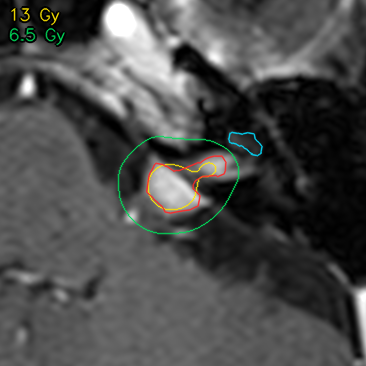
Radiosurgery plan review: outlines and dose lines on magnified axial MRI, field 50 mm wide, radiological orientation. 71-year-old female patient.
Post-gadolinium T1-weighted, lower part of the target.
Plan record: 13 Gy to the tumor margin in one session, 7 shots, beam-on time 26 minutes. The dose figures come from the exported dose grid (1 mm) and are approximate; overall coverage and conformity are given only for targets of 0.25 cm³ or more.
Red: the target, a left vestibular schwannoma. Yellow: the 13 Gy prescription isodose line. Green: the 6.5 Gy line, half the prescription. Cyan: the left cochlea. The prescription line covers about 78% of the target on this slice. The cochlea lies outside the 6.5 Gy line on this slice.
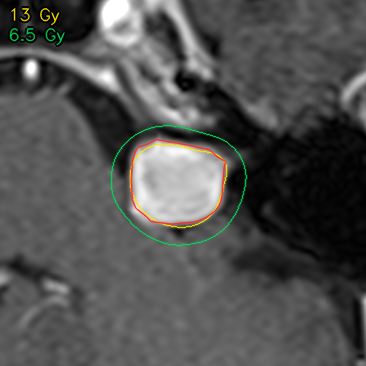
Post-gadolinium T1-weighted, largest cross-section of the target.
On this slice about 95% of the target is inside the prescription isodose.
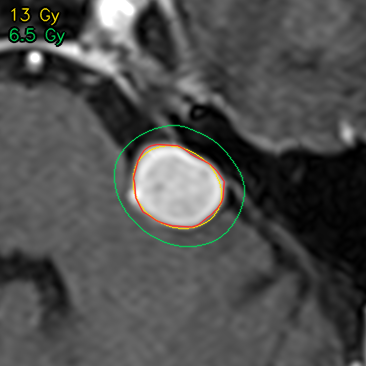
Post-gadolinium T1-weighted, upper part of the target.
On this slice about 97% of the target is inside the prescription isodose.
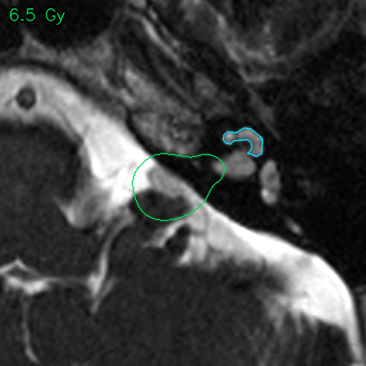
High-resolution T2-weighted (CISS), level of the cochlea.
The cochlea lies outside the 6.5 Gy line on this slice.
The target volume is 0.94 cm³ and the prescription isodose volume is 0.93 cm³. Coverage is about 94% and selectivity about 0.96, for a Paddick conformity index of about 0.90. The gradient index is about 2.6. The maximum dose is about 29 Gy, so the prescription falls on the 44% isodose.
Whole-cochlea dose: mean ~2 Gy, maximum ~4.1 Gy.